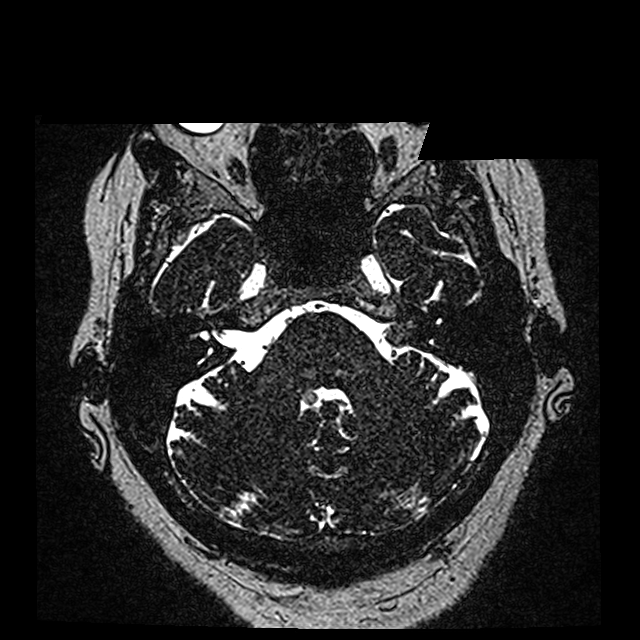
Axial 1.5 T MRI through the temporal bones and posterior fossa of a female patient; standard radiological display. The plane is angled, so extents across slices are measured along the stack.
Slice 36 of 72, high-resolution T2-weighted (SPACE) (0.6 mm spacing, numbered from below).
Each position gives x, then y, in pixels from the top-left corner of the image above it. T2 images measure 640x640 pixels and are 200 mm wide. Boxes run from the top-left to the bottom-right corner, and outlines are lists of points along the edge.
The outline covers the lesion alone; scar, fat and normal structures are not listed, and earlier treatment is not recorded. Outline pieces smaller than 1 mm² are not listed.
There is a left-sided acoustic neuroma (vestibular schwannoma), outline (417, 325), (415, 323), (413, 323), (412, 320), (407, 320), (405, 322), (401, 322), (399, 324), (393, 324), (390, 327), (388, 327), (388, 329), (385, 331), (384, 339), (389, 345), (403, 346), (405, 344), (408, 336), (416, 330). On this slice it is 11 mm along its longest axis and 7.5 mm across. Its signal is lower than that of CSF on this sequence.
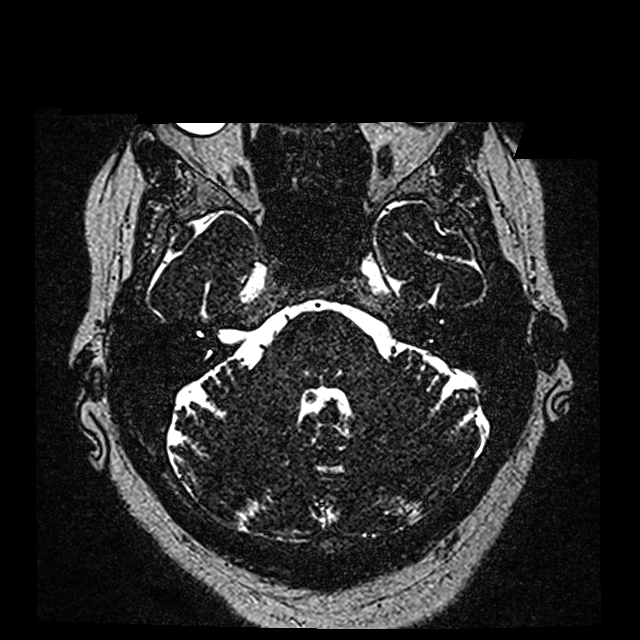
Slice 38 of 72.
Schwannoma, box [392, 330, 405, 341]. On this slice it is 5.1 mm along its longest axis and 3.8 mm across. The tumor's outline ends on this slice.
These levels pass through the upper part of the tumor, which is 7.2 mm tall in all.